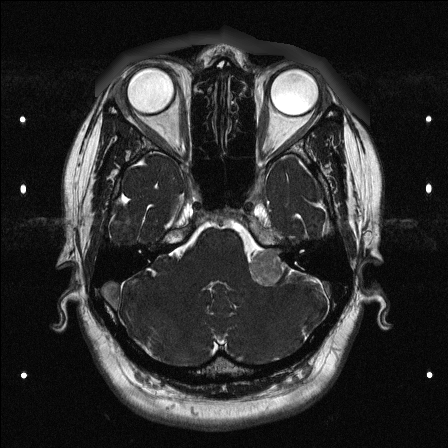
MRI through the posterior fossa, axial plane, 1.5 T. 52-year-old female patient; planning study for stereotactic radiosurgery. Anterior is up and the patient's left is on the viewer's right.
Slice 31 of 80, CISS (1.5 mm spacing, numbered from below).
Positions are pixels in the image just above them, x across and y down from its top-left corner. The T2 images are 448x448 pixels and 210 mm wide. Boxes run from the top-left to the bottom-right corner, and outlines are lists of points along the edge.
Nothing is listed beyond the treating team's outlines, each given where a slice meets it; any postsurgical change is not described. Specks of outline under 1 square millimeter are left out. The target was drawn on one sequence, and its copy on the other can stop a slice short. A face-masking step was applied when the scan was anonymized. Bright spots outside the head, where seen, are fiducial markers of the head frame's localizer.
On the patient's left side there is a vestibular schwannoma: outline [280,280], [273,285], [267,287], [261,286], [253,280], [249,268], [251,260], [256,254], [264,249], [274,249], [277,252], [278,264], [282,272]. It measures 18 x 16 mm on this slice (longest diameter and the width at right angles to it). Compared with the bright fluid it appears gray.
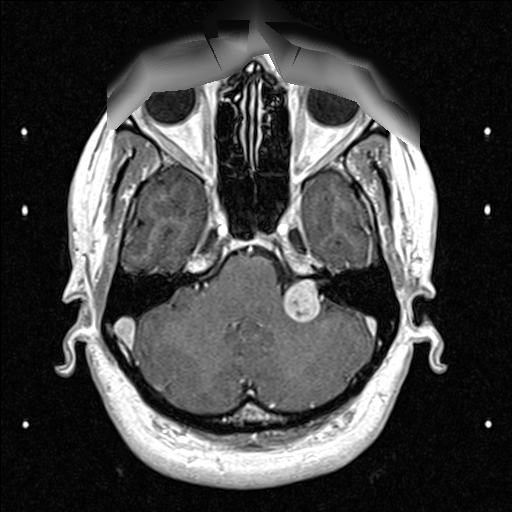
The matching contrast-enhanced T1-weighted slice (38 of 120).
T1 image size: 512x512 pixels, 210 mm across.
Tumor: outline [315,282], [321,307], [319,313], [308,322], [297,322], [285,312], [283,302], [286,293], [293,285], [302,280], [311,280]. It measures 18 x 16 mm on this slice (longest diameter and the width at right angles to it). It enhances and is brighter than brain.
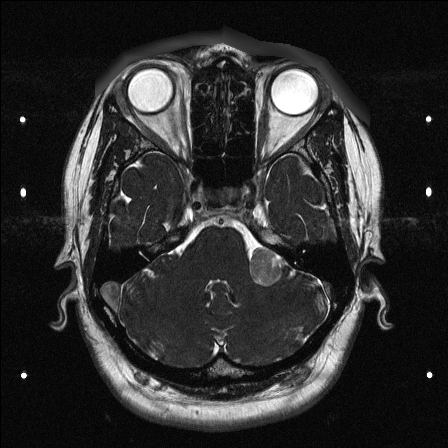
CISS, one slice higher (32/80).
Tumor: outline [269,286], [262,286], [255,283], [251,278], [249,272], [249,262], [257,249], [263,247], [271,250], [275,254], [274,262], [277,264], [282,271], [279,279]. It measures 18 x 15 mm on this slice (longest diameter and the width at right angles to it). Its signal is lower than that of CSF on this sequence.
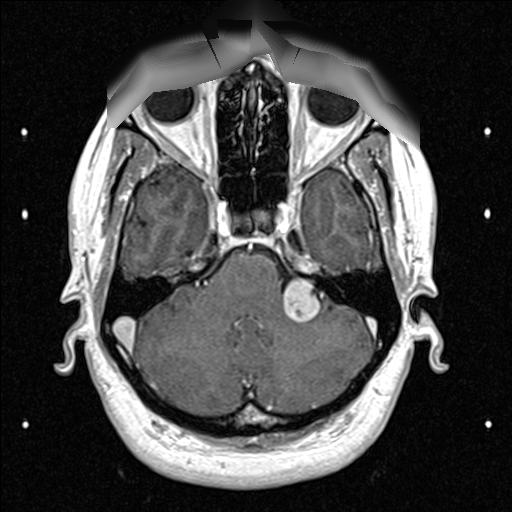
The matching contrast-enhanced T1-weighted slice (39 of 120).
Tumor: outline [290,282], [298,278], [309,282], [313,286], [311,295], [315,296], [320,303], [320,309], [317,314], [305,322], [296,322], [289,318], [285,313], [283,295]. It measures 18 x 15 mm on this slice (longest diameter and the width at right angles to it).
These levels pass through the middle part of a left vestibular schwannoma that spans 20 mm from bottom to top.